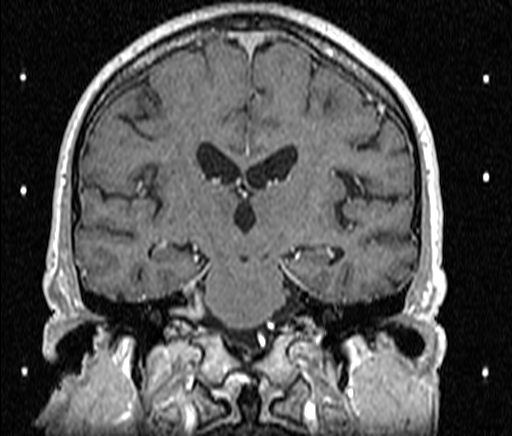
Coronal reformats of a 1.5 T MRI of the head in a 74-year-old man, acquired in the axial plane for Gamma Knife radiosurgery planning. The head is up and the patient's right is on the left of the image.
Post-gadolinium T1-weighted, coronal plane 1 of 3, front to back.
FINDINGS:
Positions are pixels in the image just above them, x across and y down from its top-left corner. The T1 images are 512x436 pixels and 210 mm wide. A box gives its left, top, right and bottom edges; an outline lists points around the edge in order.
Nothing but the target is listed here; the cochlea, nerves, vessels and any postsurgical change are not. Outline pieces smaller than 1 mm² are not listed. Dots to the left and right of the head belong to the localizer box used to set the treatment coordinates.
Right acoustic neuroma (vestibular schwannoma): box (x1=174 y1=295 x2=204 y2=319). It measures 12 mm from side to side and 9.8 mm from top to bottom in this plane. It enhances unevenly, with darker areas inside.
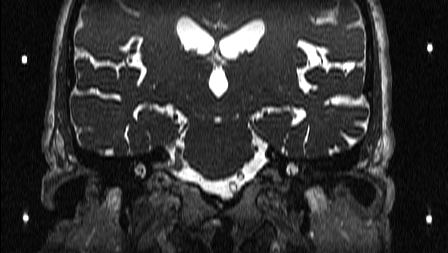
The same plane, heavily T2-weighted 3D CISS.
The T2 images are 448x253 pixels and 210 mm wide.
Tumor: box (x1=156 y1=150 x2=183 y2=172). It measures 13 mm from side to side and 10 mm from top to bottom in this plane.
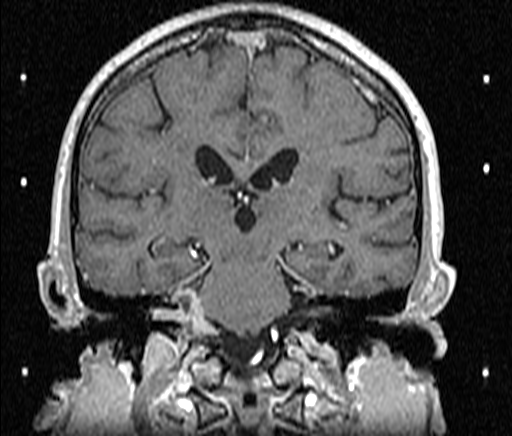
Post-gadolinium T1-weighted, coronal plane 2 of 3, front to back.
Tumor: box (x1=153 y1=288 x2=215 y2=335). It measures 25 mm from side to side and 19 mm from top to bottom in this plane. It enhances unevenly, with darker areas inside.
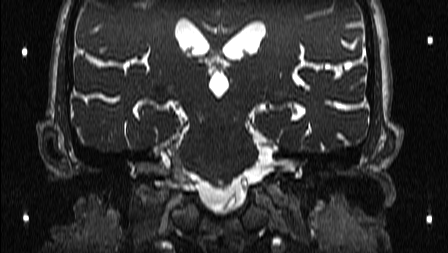
The same plane, heavily T2-weighted 3D CISS.
Tumor: box (x1=138 y1=145 x2=192 y2=185). It measures 25 mm from side to side and 19 mm from top to bottom in this plane.
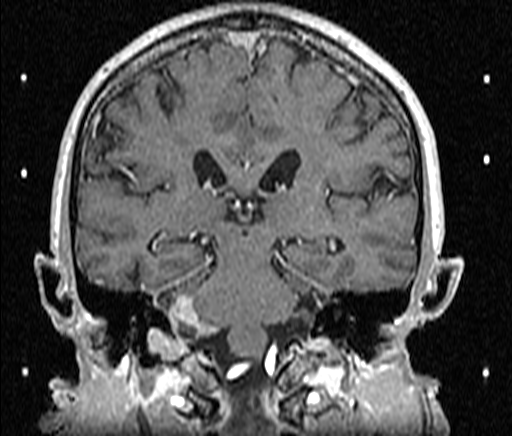
Post-gadolinium T1-weighted, coronal plane 3 of 3, front to back.
Tumor: box (x1=168 y1=295 x2=216 y2=335). It measures 20 mm from side to side and 16 mm from top to bottom in this plane. The lesion enhances.
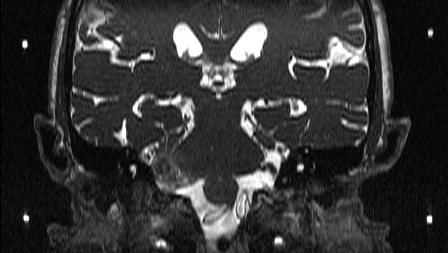
The same plane, heavily T2-weighted 3D CISS.
Tumor: box (x1=151 y1=151 x2=193 y2=186). It measures 20 mm from side to side and 16 mm from top to bottom in this plane. Compared with the bright fluid it appears gray.
Summary:
Overall extent on T1: 26 mm transverse, 15 mm anteroposterior, 20 mm craniocaudal. Volume 1.8 cm³.